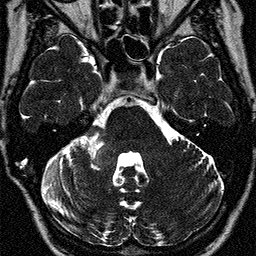
Axial 1 T MRI through the temporal bones and posterior fossa of a female patient; standard radiological display.
Slice 23 of 36, T2-weighted (0.7 mm spacing, numbered from below).
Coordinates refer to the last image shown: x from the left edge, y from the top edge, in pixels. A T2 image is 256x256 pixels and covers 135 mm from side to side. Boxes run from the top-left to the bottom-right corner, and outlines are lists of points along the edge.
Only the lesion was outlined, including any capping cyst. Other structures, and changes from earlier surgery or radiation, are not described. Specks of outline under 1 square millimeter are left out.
There is a right-sided acoustic neuroma (vestibular schwannoma), outline (88 136), (93 136), (95 131), (98 131), (100 135), (103 135), (104 134), (104 129), (102 129), (101 127), (99 127), (97 125), (92 125), (89 129). It measures 9.1 x 7.1 mm on this slice (longest diameter and the width at right angles to it). Its signal is lower than that of CSF on this sequence.
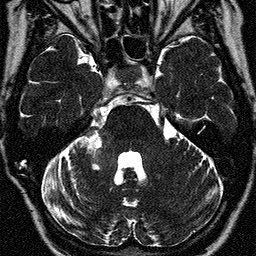
Slice 25 of 36.
The tumor on this image: box {"x1": 85, "y1": 127, "x2": 99, "y2": 137}. It measures 8.2 x 3.7 mm on this slice (longest diameter and the width at right angles to it).
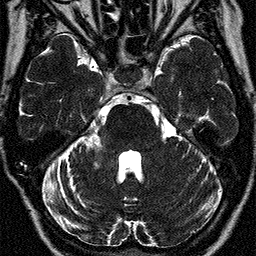
Slice 27 of 36.
The tumor on this image: box {"x1": 86, "y1": 129, "x2": 92, "y2": 135}. It measures 4.4 x 2.5 mm on this slice (longest diameter and the width at right angles to it). The tumor's outline ends on this slice.
These levels pass through the upper part of the tumor, which is 15 mm tall in all.